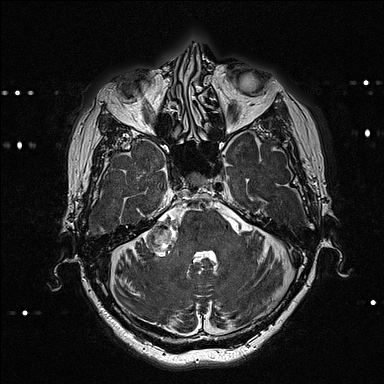
Stereotactic planning MRI (1.5 T), axial, 77-year-old woman. Standard radiological display.
High-resolution T2-weighted, slice 30 of 40 (counted upward, 1.5 mm apart).
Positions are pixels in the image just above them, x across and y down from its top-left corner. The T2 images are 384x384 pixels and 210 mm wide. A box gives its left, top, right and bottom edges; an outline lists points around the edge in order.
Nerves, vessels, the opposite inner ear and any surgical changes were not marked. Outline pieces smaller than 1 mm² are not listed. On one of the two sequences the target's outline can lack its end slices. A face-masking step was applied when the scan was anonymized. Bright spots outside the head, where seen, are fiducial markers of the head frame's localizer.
There is a right-sided vestibular schwannoma (acoustic neuroma), outline (x=168, y=217), (x=173, y=219), (x=177, y=226), (x=178, y=235), (x=169, y=253), (x=164, y=257), (x=159, y=257), (x=153, y=253), (x=146, y=243), (x=148, y=232), (x=153, y=226). It measures 22 x 17 mm on this slice (longest diameter and the width at right angles to it).
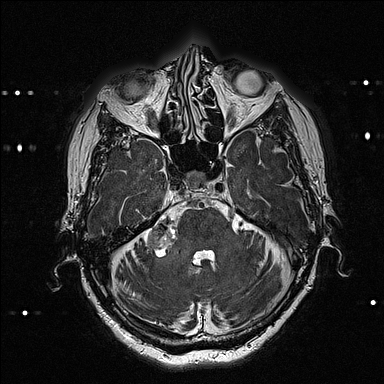
High-resolution T2-weighted, one slice higher (31/40).
The tumor on this image: outline (x=172, y=220), (x=172, y=225), (x=176, y=229), (x=177, y=235), (x=175, y=240), (x=167, y=253), (x=162, y=256), (x=158, y=257), (x=155, y=254), (x=148, y=242), (x=149, y=230), (x=158, y=221), (x=167, y=217). It measures 22 x 16 mm on this slice (longest diameter and the width at right angles to it).
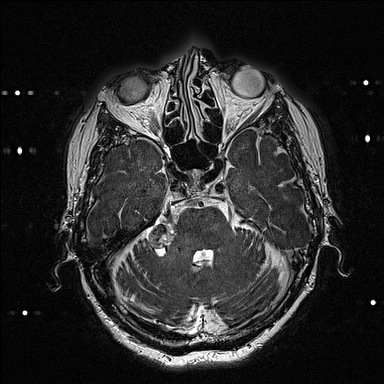
High-resolution T2-weighted, one slice higher (32/40).
The tumor on this image: outline (x=175, y=230), (x=174, y=239), (x=165, y=253), (x=162, y=255), (x=158, y=254), (x=155, y=252), (x=148, y=237), (x=150, y=230), (x=156, y=224), (x=165, y=221), (x=169, y=222). It measures 19 x 14 mm on this slice (longest diameter and the width at right angles to it).
These levels pass through the upper part of the tumor, which is 18 mm tall in all.